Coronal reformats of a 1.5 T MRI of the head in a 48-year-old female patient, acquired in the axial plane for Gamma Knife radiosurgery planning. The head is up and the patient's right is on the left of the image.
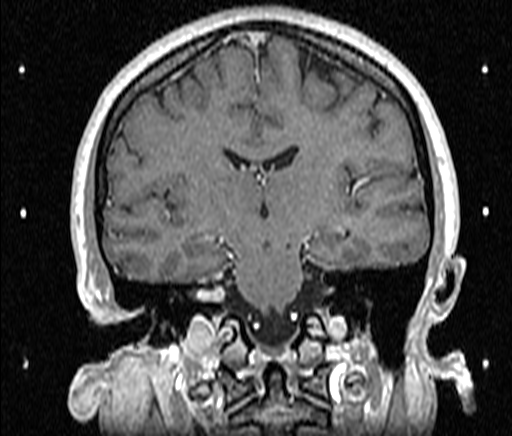
Contrast-enhanced T1-weighted, coronal plane.
Findings:
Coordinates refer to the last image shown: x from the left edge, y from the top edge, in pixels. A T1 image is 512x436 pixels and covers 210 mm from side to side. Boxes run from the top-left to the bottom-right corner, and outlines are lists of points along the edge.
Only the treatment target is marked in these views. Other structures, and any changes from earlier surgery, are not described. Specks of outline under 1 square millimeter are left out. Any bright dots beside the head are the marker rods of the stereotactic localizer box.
There is a right-sided vestibular schwannoma, box {"left": 196, "top": 284, "right": 225, "bottom": 303}. It measures 12 mm from side to side and 7.8 mm from top to bottom in this plane. The lesion enhances fairly homogeneously.
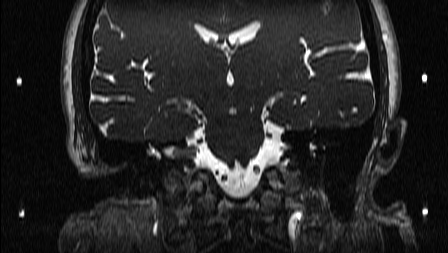
The same plane, heavily T2-weighted 3D CISS.
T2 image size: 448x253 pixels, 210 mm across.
The tumor on this image: box {"left": 171, "top": 143, "right": 196, "bottom": 159}. It measures 12 mm from side to side and 7.5 mm from top to bottom in this plane. Compared with the bright fluid it appears gray.
IMPRESSION:
From the outlines on all axial T1 slices, the tumor spans 12 mm from side to side, 7.7 mm from front to back and 9 mm from bottom to top; its volume is 0.30 cm³.